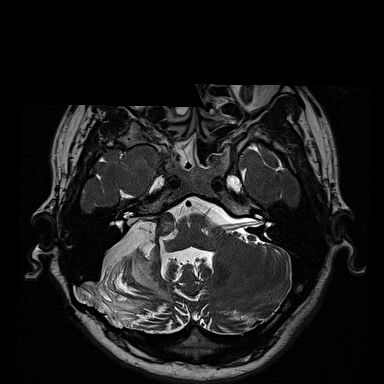
Axial MRI of the internal auditory canals at 3 T in a male patient, from routine clinical care. The patient's right is on the left of the image.
Slice 28 of 60, high-resolution T2-weighted (SPACE) (0.5 mm spacing, numbered from below).
FINDINGS:
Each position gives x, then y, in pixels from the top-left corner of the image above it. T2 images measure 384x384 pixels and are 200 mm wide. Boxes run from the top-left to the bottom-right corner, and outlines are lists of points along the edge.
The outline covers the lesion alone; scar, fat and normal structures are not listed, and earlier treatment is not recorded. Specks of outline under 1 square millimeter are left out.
Right vestibular schwannoma: outline (175 228), (175 220), (170 213), (163 213), (163 214), (159 214), (159 215), (152 216), (152 217), (141 216), (138 219), (138 221), (142 220), (142 219), (156 221), (156 234), (159 236), (170 234), (171 231). On this slice it is 20 mm along its longest axis and 13 mm across. Compared with the bright fluid it appears gray.
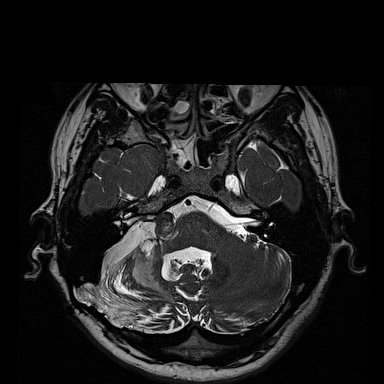
1 mm higher: slice 30/60.
Tumor: outline (176 223), (176 217), (169 212), (161 212), (158 215), (141 215), (136 219), (138 222), (146 222), (146 221), (155 222), (156 223), (156 236), (158 238), (167 237), (174 230), (175 223). On this slice it is 21 mm along its longest axis and 14 mm across. Its signal is lower than that of CSF on this sequence.
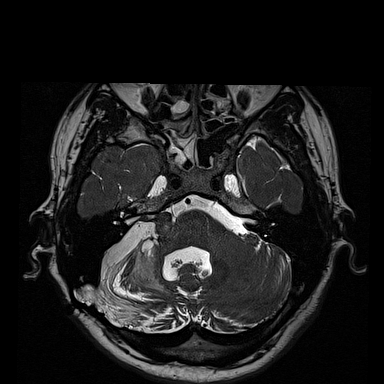
1 mm higher: slice 32/60.
Tumor: outline (172 229), (171 213), (169 213), (169 212), (157 213), (155 215), (141 216), (139 219), (139 221), (154 221), (155 222), (155 233), (160 236), (167 236). On this slice it is 18 mm along its longest axis and 13 mm across. Compared with the bright fluid it appears gray.
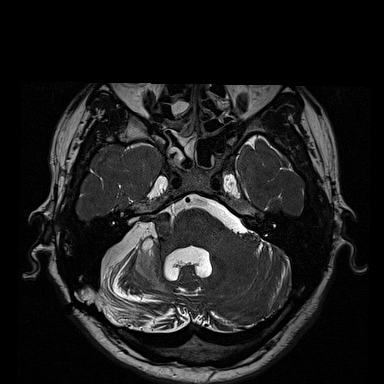
1 mm higher: slice 34/60.
Tumor: outline (170 236), (170 230), (171 230), (171 216), (170 216), (170 214), (165 213), (165 214), (160 214), (158 216), (155 216), (155 215), (139 216), (139 221), (154 221), (158 237), (165 239). On this slice it is 19 mm along its longest axis and 13 mm across.
Impression:
The tumor is at its widest on slice 30: 21 x 14 mm. Over all slices it is 14 mm tall, with a volume of 1.1 cm³.